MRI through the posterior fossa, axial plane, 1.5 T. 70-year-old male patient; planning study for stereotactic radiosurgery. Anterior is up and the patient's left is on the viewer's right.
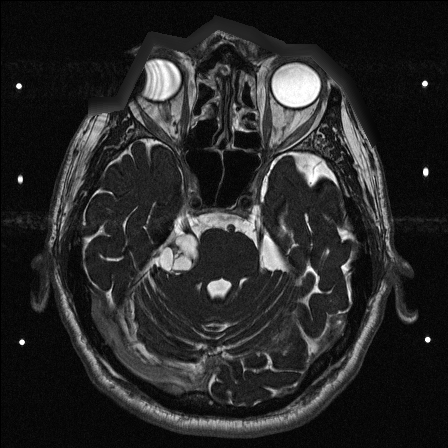
Slice 34 of 80, thin-slice T2-weighted CISS (1.5 mm spacing, numbered from below).
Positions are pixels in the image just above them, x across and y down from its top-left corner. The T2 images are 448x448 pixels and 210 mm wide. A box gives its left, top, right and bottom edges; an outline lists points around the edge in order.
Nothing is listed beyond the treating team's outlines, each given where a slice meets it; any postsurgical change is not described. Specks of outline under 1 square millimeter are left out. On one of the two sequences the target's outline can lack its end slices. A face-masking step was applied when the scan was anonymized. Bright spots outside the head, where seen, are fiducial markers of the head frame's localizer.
On the patient's right side there is a vestibular schwannoma: outline (193, 234), (197, 242), (198, 260), (194, 268), (184, 274), (165, 273), (157, 263), (160, 251), (170, 240), (182, 233), (187, 232). On this slice it is 22 mm along its longest axis and 17 mm across.
This level passes through the upper part of a right vestibular schwannoma that spans 28 mm from bottom to top.